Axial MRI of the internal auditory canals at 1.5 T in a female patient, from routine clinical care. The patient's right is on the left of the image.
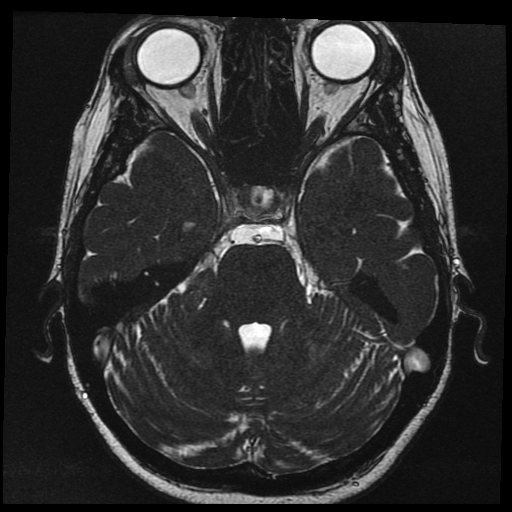
High-resolution T2-weighted (FIESTA), slice 47 of 72 (counted upward, 0.5 mm apart).
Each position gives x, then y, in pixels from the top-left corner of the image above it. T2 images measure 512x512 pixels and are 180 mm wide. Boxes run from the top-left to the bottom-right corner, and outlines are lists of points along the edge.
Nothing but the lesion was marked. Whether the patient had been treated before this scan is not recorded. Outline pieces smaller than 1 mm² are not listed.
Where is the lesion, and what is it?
On the patient's right side there is a vestibular schwannoma: outline [213, 269], [206, 269], [205, 271], [201, 272], [197, 276], [195, 283], [188, 287], [185, 297], [185, 307], [187, 310], [194, 311], [205, 298], [210, 298], [214, 294], [216, 289], [215, 271]. It measures 17 x 9 mm on this slice (longest diameter and the width at right angles to it). Compared with the bright fluid it appears gray.
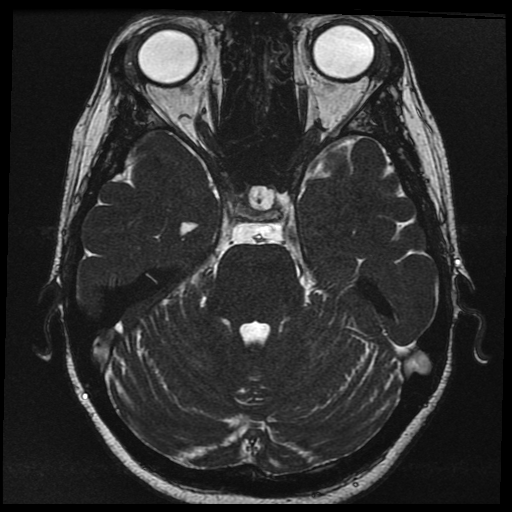
Slice 49 of 72.
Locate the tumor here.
Tumor: outline [211, 273], [204, 273], [204, 274], [198, 273], [195, 276], [196, 284], [193, 287], [189, 288], [188, 292], [189, 300], [191, 300], [192, 302], [198, 302], [201, 299], [201, 294], [209, 290], [211, 284]. It measures 12 x 6.9 mm on this slice (longest diameter and the width at right angles to it). Compared with the bright fluid it appears gray.
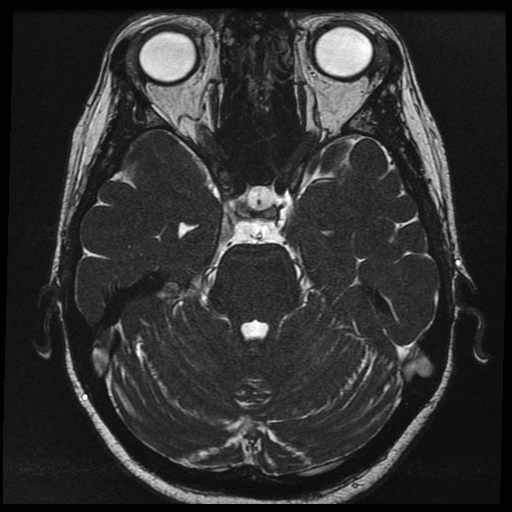
Slice 51 of 72.
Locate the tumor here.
Tumor: box left=192, top=289, right=201, bottom=300. It measures 4 x 3.4 mm on this slice (longest diameter and the width at right angles to it). This is the highest slice with a tumor outline.
These levels pass through the upper part of a right vestibular schwannoma that spans 13 mm from bottom to top.